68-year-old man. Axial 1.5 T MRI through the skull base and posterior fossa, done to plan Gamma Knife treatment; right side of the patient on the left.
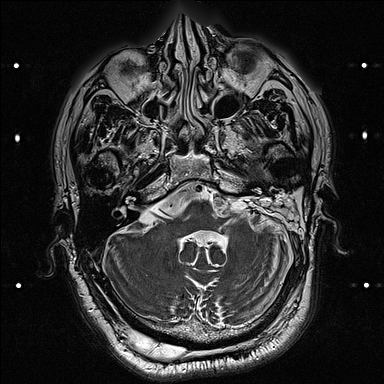
High-resolution T2-weighted, slice 9 of 40 (counted upward, 1.5 mm apart).
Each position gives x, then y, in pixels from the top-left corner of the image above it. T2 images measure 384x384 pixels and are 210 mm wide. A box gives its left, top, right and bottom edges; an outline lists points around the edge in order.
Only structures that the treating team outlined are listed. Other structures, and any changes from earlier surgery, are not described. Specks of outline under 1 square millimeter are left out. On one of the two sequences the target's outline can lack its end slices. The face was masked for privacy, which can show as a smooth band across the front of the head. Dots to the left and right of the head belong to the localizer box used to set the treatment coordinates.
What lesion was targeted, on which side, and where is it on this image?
Left vestibular schwannoma (acoustic neuroma): box {"left": 212, "top": 195, "right": 235, "bottom": 218}. On this slice it is 14 mm along its longest axis and 13 mm across.
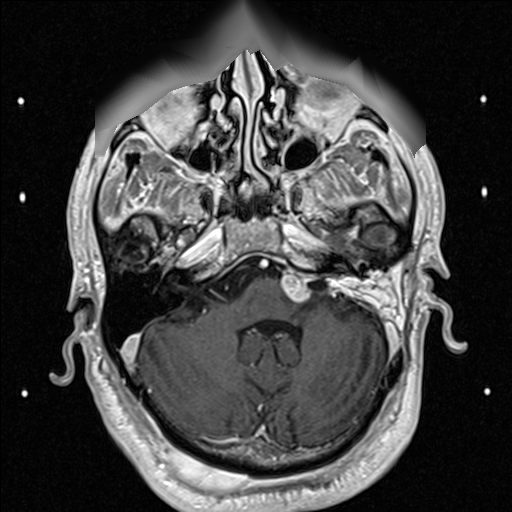
Nearly the same level, contrast-enhanced T1-weighted 3D gradient-echo, slice 49/120.
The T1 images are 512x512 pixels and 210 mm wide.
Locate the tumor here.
Schwannoma, box {"left": 282, "top": 273, "right": 313, "bottom": 303}. On this slice it is 14 mm along its longest axis and 13 mm across. The lesion enhances.
The tumor is at its widest on T1 slice 49: 14 x 13 mm. Over all slices it is 15 mm tall, with a volume of 0.99 cm³.